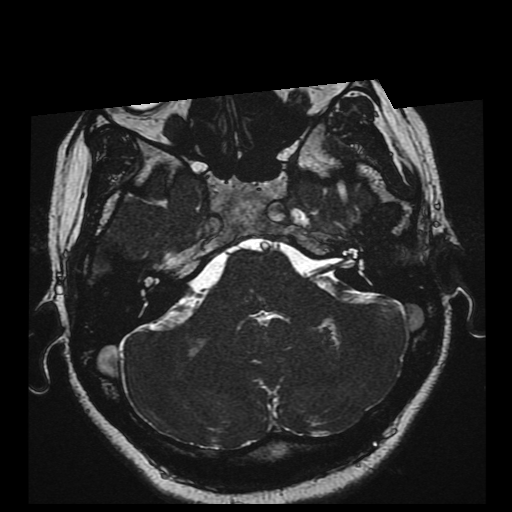
Routine clinical MRI of the inner ear region (axial, 1.5 T), female patient; right side of the patient on the left.
FIESTA image, slice 28/64 from the bottom; slice spacing 0.5 mm.
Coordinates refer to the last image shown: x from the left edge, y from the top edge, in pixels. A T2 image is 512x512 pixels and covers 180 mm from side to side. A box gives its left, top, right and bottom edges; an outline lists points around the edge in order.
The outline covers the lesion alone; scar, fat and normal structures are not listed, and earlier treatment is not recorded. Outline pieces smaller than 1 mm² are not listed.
Vestibular schwannoma on the right, outline (185, 287), (175, 287), (175, 286), (171, 286), (171, 287), (154, 287), (154, 288), (152, 288), (152, 292), (153, 293), (167, 293), (167, 294), (185, 295). On this slice it is 12 mm along its longest axis and 4.3 mm across. This slice clips the lower edge of the tumor.
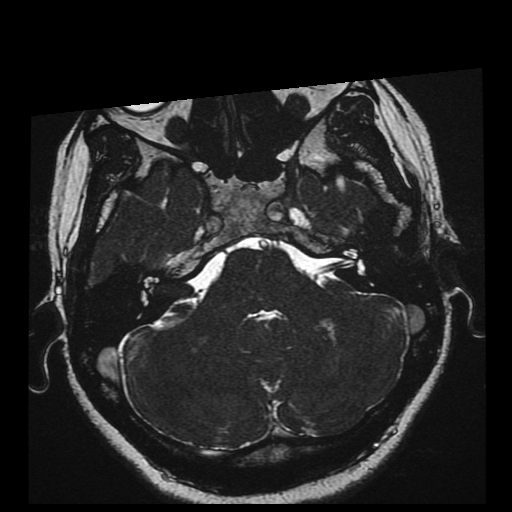
1 mm higher: slice 30/64.
Schwannoma, outline (195, 290), (191, 284), (185, 284), (185, 283), (165, 284), (165, 285), (159, 285), (158, 287), (154, 287), (154, 293), (156, 295), (163, 296), (165, 298), (174, 298), (175, 300), (185, 300), (186, 298), (192, 296), (195, 293). On this slice it is 14 mm along its longest axis and 6.4 mm across. Compared with the bright fluid it appears gray.
These levels pass through the lower part of the tumor, which is 5.5 mm tall in all.